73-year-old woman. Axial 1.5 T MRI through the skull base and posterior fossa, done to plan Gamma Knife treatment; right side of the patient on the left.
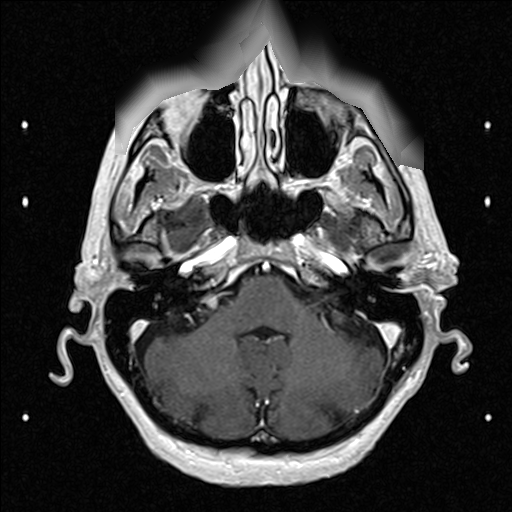
T1-weighted with contrast, slice 33 of 120 (counted upward, 1.5 mm apart).
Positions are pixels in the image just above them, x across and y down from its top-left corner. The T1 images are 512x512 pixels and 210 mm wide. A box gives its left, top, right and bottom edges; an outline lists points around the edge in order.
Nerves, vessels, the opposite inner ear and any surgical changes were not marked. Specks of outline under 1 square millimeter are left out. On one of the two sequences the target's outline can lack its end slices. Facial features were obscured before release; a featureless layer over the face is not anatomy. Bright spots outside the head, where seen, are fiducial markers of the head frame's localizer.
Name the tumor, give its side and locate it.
On the patient's right side there is a vestibular schwannoma (acoustic neuroma): box (x1=205 y1=295 x2=217 y2=309). Longest in-plane diameter 6.3 mm, perpendicular width 4.7 mm. It enhances and is brighter than brain. This is the lowest slice with a tumor outline.
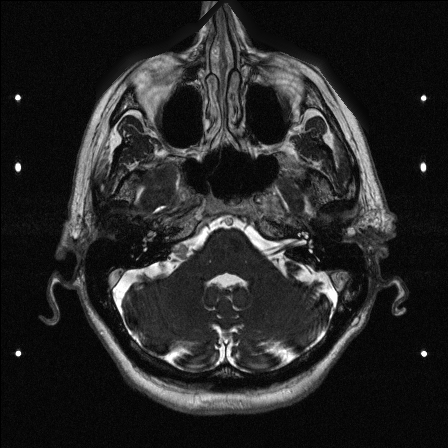
Heavily T2-weighted 3D CISS, slice 38 of 80 (counted upward, 1.5 mm apart).
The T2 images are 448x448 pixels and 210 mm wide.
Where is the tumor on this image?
Schwannoma, outline (188,250), (187,256), (183,259), (177,256), (172,251), (173,246), (180,243), (183,244). Longest in-plane diameter 8 mm, perpendicular width 6.4 mm. It is darker than the cerebrospinal fluid.
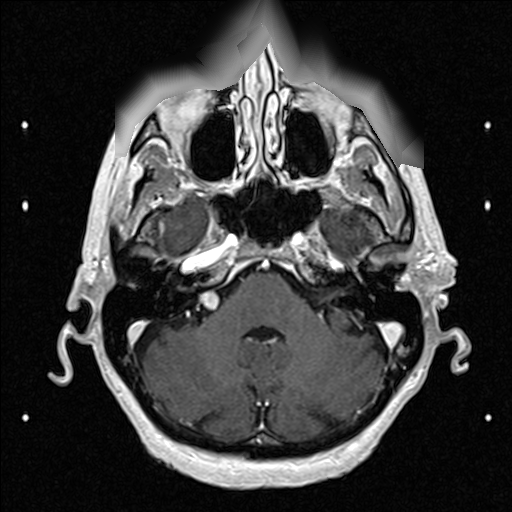
The matching T1-weighted with contrast slice (34 of 120).
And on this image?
Schwannoma, outline (200,295), (208,291), (214,291), (219,298), (219,304), (216,309), (214,310), (209,309), (200,302), (199,300). Longest in-plane diameter 8.9 mm, perpendicular width 7.2 mm. The lesion enhances fairly homogeneously.
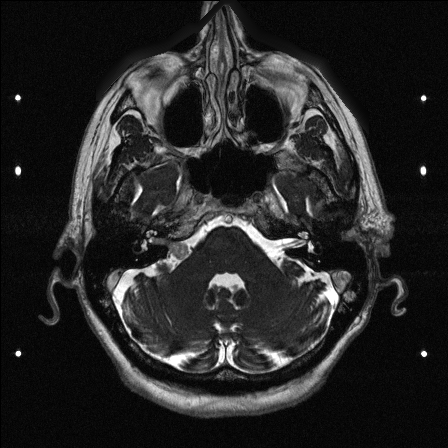
Slice 39 of 80, heavily T2-weighted 3D CISS.
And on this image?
Schwannoma, outline (186,256), (183,259), (178,259), (172,253), (168,248), (163,247), (163,245), (160,244), (161,240), (163,239), (170,240), (177,244), (184,244), (184,246), (187,249). Longest in-plane diameter 14 mm, perpendicular width 7.4 mm. Its signal is lower than that of CSF on this sequence.
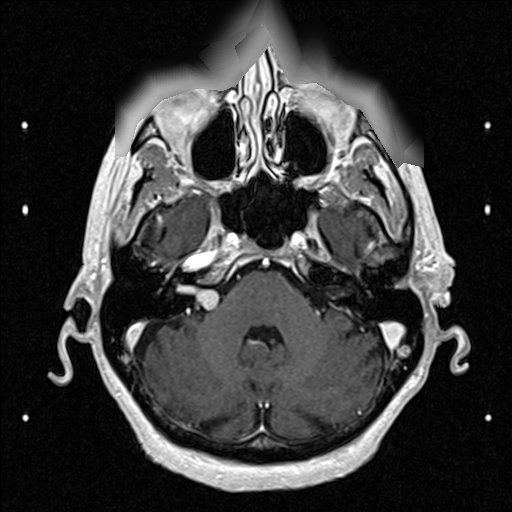
The matching T1-weighted with contrast slice (35 of 120).
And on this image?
Schwannoma, outline (217,305), (213,310), (207,310), (201,305), (195,294), (181,293), (181,286), (183,285), (194,286), (202,291), (213,290), (216,292), (218,296). Longest in-plane diameter 17 mm, perpendicular width 8.4 mm.
These levels pass through the lower part of the tumor, which is 9 mm tall in all.